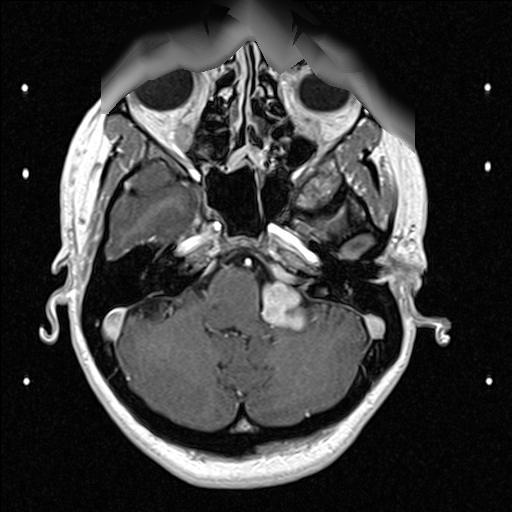
MRI through the posterior fossa, axial plane, 1.5 T. 48-year-old woman; planning study for stereotactic radiosurgery. Anterior is up and the patient's left is on the viewer's right.
T1-weighted with contrast, slice 39 of 120 (counted upward, 1.5 mm apart).
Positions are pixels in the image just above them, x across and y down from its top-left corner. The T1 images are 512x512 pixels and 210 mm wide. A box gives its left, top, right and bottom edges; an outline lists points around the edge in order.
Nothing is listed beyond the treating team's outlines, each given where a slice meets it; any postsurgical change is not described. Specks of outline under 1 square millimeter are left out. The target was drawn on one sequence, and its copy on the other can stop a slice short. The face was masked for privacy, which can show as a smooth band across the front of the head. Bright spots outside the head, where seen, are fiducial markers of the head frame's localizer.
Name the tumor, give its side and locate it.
Left vestibular schwannoma: outline (x=270, y=286), (x=282, y=283), (x=294, y=289), (x=300, y=300), (x=305, y=317), (x=302, y=328), (x=299, y=331), (x=278, y=327), (x=266, y=321), (x=262, y=310), (x=263, y=301), (x=266, y=290). Longest in-plane diameter 22 mm, perpendicular width 17 mm. It is bright after contrast.
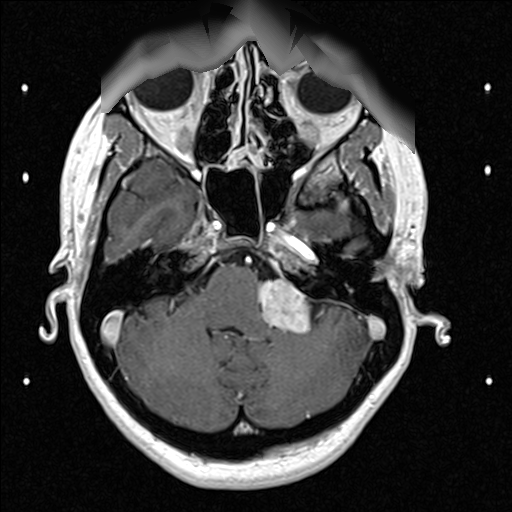
Next slice up, T1-weighted with contrast (40 of 120).
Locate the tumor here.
The tumor on this image: outline (x=263, y=287), (x=271, y=280), (x=281, y=278), (x=296, y=288), (x=305, y=298), (x=308, y=307), (x=309, y=331), (x=306, y=333), (x=293, y=332), (x=267, y=324), (x=262, y=317), (x=260, y=296). Longest in-plane diameter 26 mm, perpendicular width 19 mm. It enhances strongly and fairly evenly.
These levels pass through the lower part of a left vestibular schwannoma that spans 26 mm from bottom to top.